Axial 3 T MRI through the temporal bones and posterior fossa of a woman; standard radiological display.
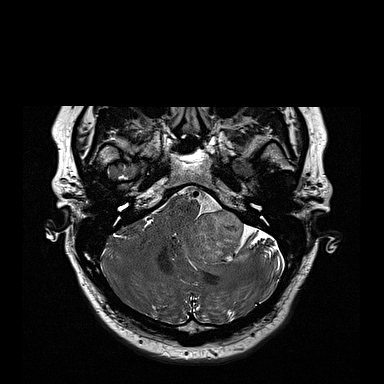
Slice 29 of 80, high-resolution T2-weighted (SPACE) (0.5 mm spacing, numbered from below).
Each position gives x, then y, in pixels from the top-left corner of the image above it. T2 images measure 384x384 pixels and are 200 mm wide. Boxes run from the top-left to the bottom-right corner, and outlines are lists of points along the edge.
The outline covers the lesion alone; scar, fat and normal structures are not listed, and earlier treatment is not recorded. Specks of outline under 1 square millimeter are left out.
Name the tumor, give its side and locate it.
On the patient's left side there is an acoustic neuroma (vestibular schwannoma): box x1=188, y1=211, x2=243, y2=263. Longest in-plane diameter 30 mm, perpendicular width 26 mm. Compared with the bright fluid it appears gray.
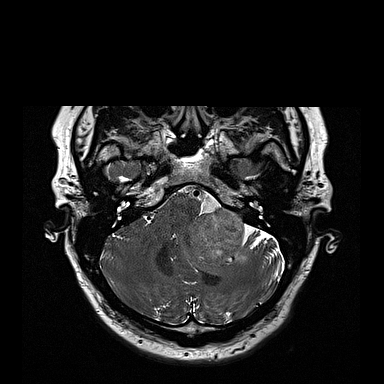
1 mm higher: slice 31/80.
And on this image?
Tumor: box x1=189, y1=207, x2=251, y2=265. Longest in-plane diameter 36 mm, perpendicular width 31 mm. Compared with the bright fluid it appears gray.
These levels pass through the lower part of a left acoustic neuroma (vestibular schwannoma) that spans 35 mm from bottom to top.